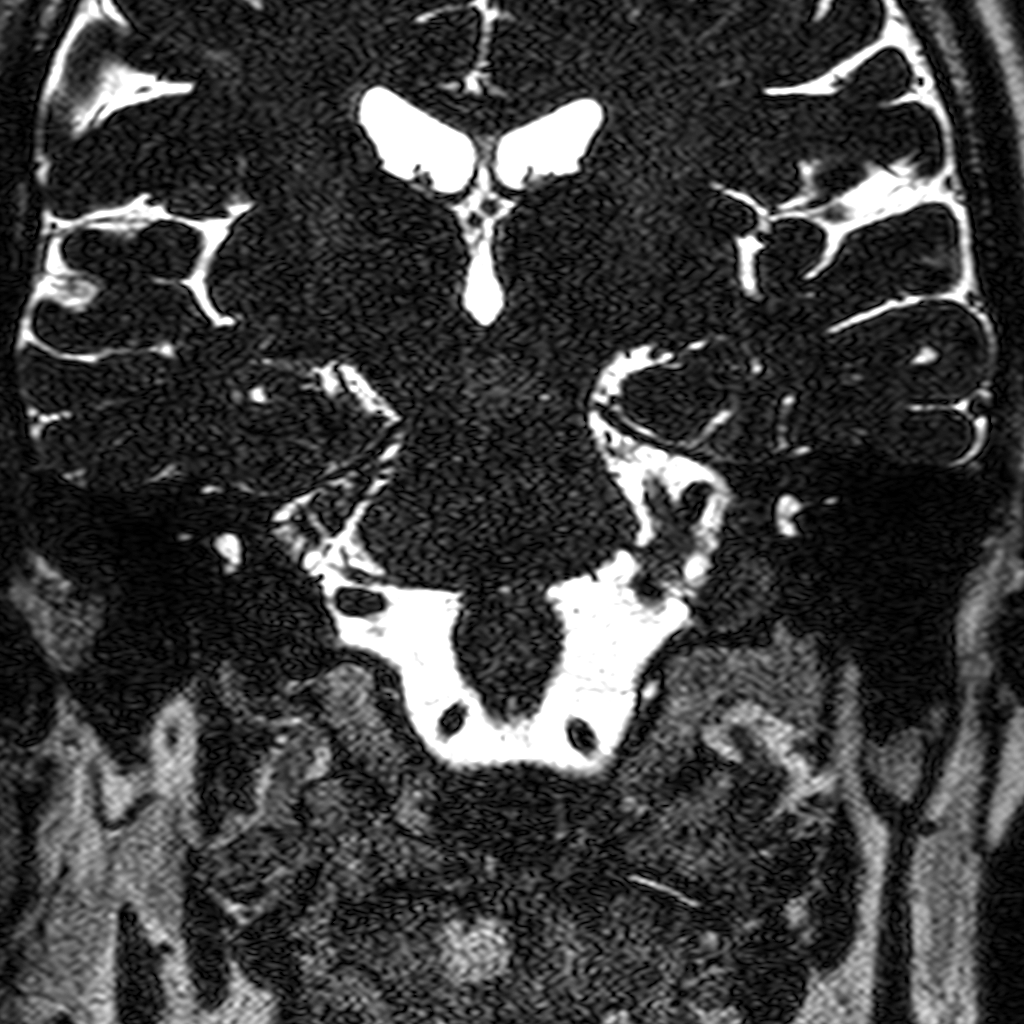
Coronal MRI of the internal auditory canals at 1.5 T in a male patient, from routine clinical care. The patient's right is on the left of the image.
Slice 42 of 70, high-resolution T2-weighted (DRIVE) (0.6 mm spacing, numbered from anterior to posterior).
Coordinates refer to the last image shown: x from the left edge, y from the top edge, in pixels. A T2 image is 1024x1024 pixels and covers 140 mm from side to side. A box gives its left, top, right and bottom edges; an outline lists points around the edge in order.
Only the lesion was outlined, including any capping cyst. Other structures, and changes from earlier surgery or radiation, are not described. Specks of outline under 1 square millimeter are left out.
Left vestibular schwannoma (acoustic neuroma): box {"x1": 627, "y1": 486, "x2": 712, "y2": 598}. Longest in-plane diameter 18 mm, perpendicular width 10 mm. Its signal is lower than that of CSF on this sequence.
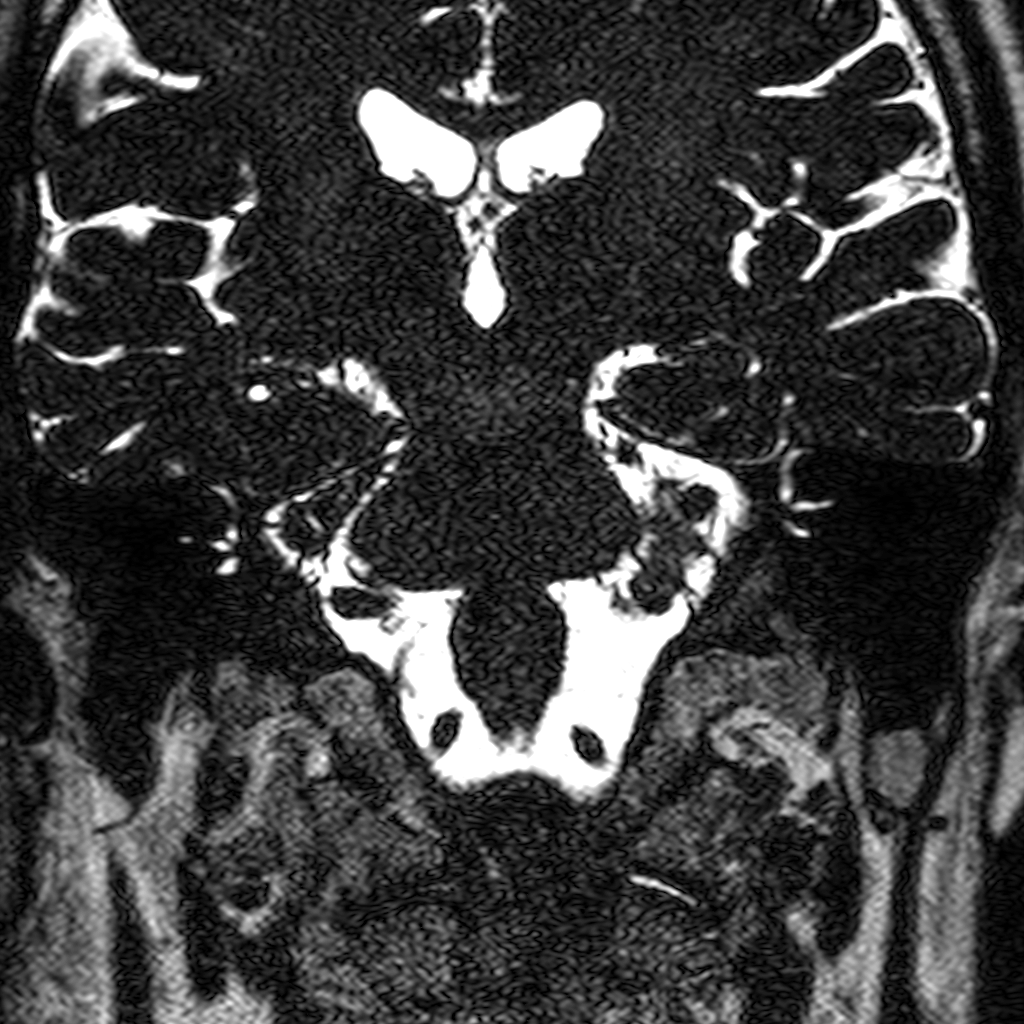
Slice 44 of 70, 1.2 mm further back.
Schwannoma, box {"x1": 624, "y1": 487, "x2": 717, "y2": 599}. Longest in-plane diameter 18 mm, perpendicular width 11 mm.
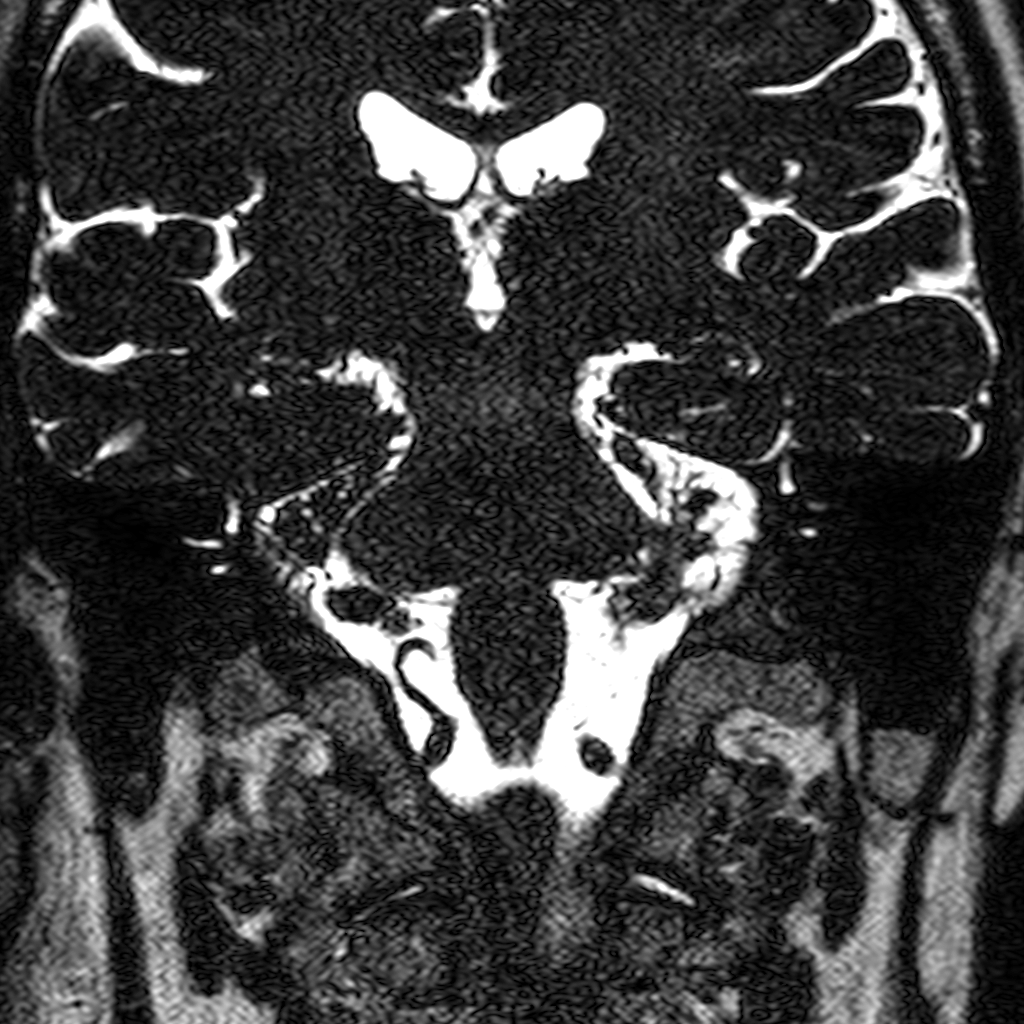
Slice 46 of 70, 1.2 mm further back.
Schwannoma, outline (713 492), (693 489), (669 507), (680 514), (676 523), (646 525), (656 543), (642 547), (622 589), (669 599), (691 593), (687 571), (703 555), (717 551), (708 537), (694 533), (716 500). Longest in-plane diameter 18 mm, perpendicular width 11 mm.
These levels pass through the middle part of a left vestibular schwannoma (acoustic neuroma) that spans 20 mm from front to back.